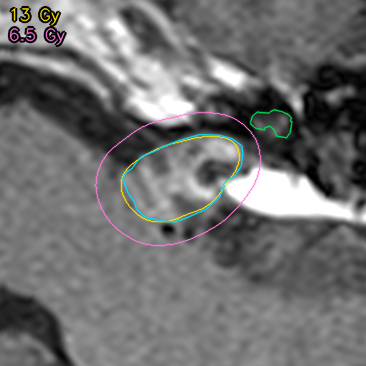
Close-up axial MR images (50 mm field) with the lines of a single-session Gamma Knife plan; 50-year-old man, patient's left on the viewer's right.
Lower level, post-gadolinium T1-weighted.
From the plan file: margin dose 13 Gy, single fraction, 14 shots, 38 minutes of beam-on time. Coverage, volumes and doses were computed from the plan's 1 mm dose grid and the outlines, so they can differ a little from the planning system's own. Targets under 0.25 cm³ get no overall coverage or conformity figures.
A left vestibular schwannoma (acoustic neuroma) is outlined in cyan. The prescription dose of 13 Gy is drawn in yellow and the 6.5 Gy isodose in pink. Green: the left cochlea. On this slice about 96% of the target is inside the prescription isodose. On this slice the 6.5 Gy line does not reach the cochlea.
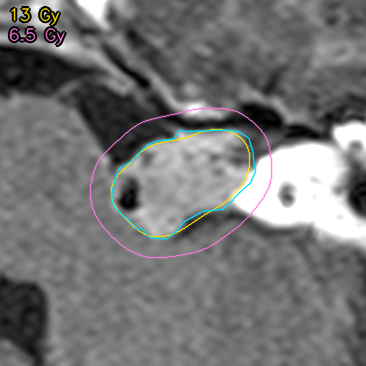
Post-gadolinium T1-weighted, largest cross-section of the target.
On this slice about 94% of the target is inside the prescription isodose.
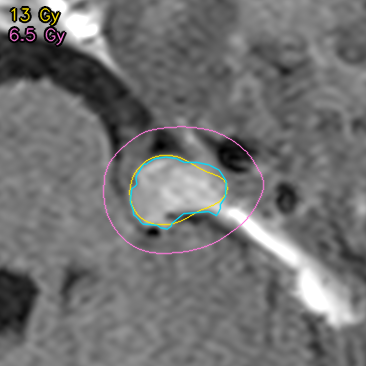
Upper level, post-gadolinium T1-weighted.
On this slice about 91% of the target is inside the prescription isodose.
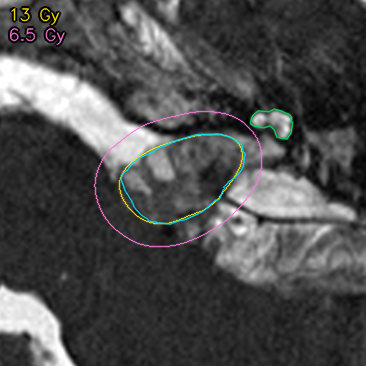
Heavily T2-weighted 3D CISS, level of the cochlea.
Here practically all of the target lies within the prescription isodose. On this slice the 6.5 Gy line does not reach the cochlea.
The 13 Gy line is the 46% isodose (maximum about 28 Gy). It encloses 1.8 cm³ and covers about 95% of the 1.8 cm³ target, with selectivity near 0.93, a Paddick index near 0.88 and a gradient index near 2.6.
Whole-cochlea dose: mean ~3.5 Gy, maximum ~6 Gy.